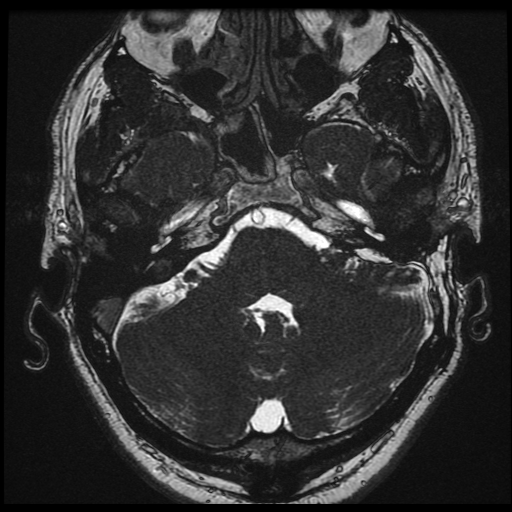
Axial MRI of the internal auditory canals at 1.5 T in a man, from routine clinical care. The patient's right is on the left of the image.
FIESTA image, slice 26/64 from the bottom; slice spacing 0.5 mm.
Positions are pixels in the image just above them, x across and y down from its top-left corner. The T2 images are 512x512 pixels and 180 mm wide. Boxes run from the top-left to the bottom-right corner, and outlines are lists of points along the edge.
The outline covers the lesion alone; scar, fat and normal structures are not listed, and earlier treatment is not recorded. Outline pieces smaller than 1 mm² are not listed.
On the patient's left side there is a vestibular schwannoma: box {"left": 321, "top": 249, "right": 334, "bottom": 261}. On this slice it is 5.7 mm along its longest axis and 3.2 mm across. This slice clips the lower edge of the tumor.
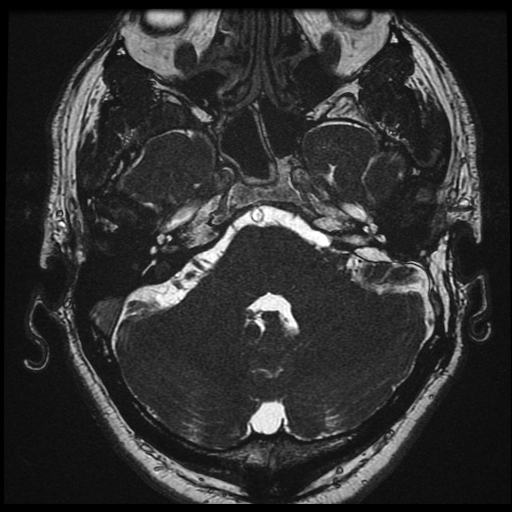
Slice 28 of 64, 1 mm higher.
The tumor on this image: outline [323,253], [325,259], [329,262], [337,262], [340,258], [340,252], [353,251], [356,248], [356,246], [351,245], [350,243], [332,241], [331,246], [335,249], [335,252], [332,253], [328,249], [323,249]. On this slice it is 12 mm along its longest axis and 7.5 mm across. It is darker than the cerebrospinal fluid.
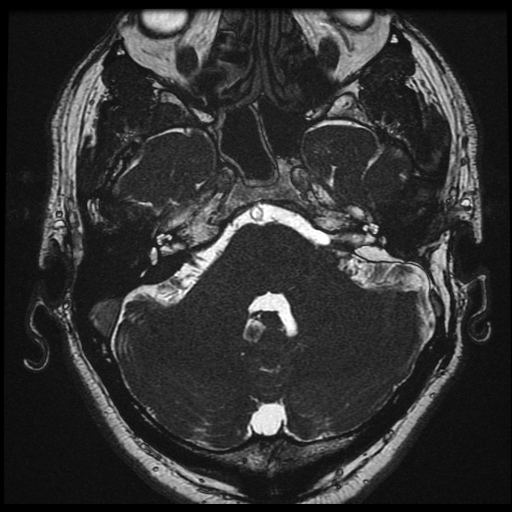
Slice 30 of 64, 1 mm higher.
The tumor on this image: outline [350,241], [331,240], [331,243], [329,245], [320,245], [318,247], [318,253], [332,267], [335,267], [339,263], [339,259], [337,258], [337,252], [338,251], [354,251], [354,245]. On this slice it is 13 mm along its longest axis and 9.5 mm across. Its signal is lower than that of CSF on this sequence.
These levels pass through the lower part of a left vestibular schwannoma that spans 13 mm from bottom to top.